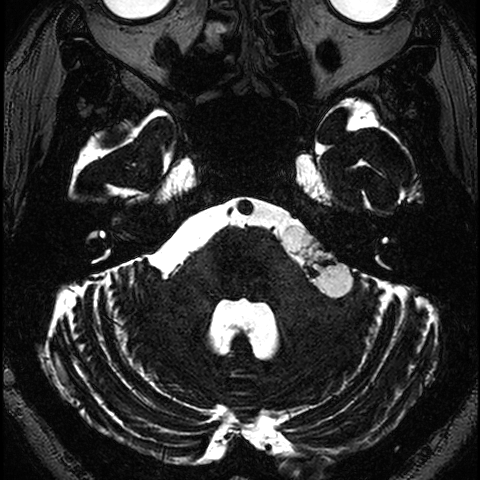
Routine clinical MRI of the inner ear region (axial, 3 T), male patient; right side of the patient on the left.
T2-weighted 3D DRIVE, slice 22 of 40 (counted upward, 0.5 mm apart).
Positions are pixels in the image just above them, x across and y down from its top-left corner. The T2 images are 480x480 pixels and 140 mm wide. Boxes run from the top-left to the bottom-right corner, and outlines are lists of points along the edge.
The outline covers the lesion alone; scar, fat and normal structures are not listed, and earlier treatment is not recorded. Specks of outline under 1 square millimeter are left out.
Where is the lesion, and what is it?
On the patient's left side there is a vestibular schwannoma (acoustic neuroma): outline (290, 226), (283, 236), (282, 249), (289, 255), (295, 254), (304, 259), (305, 267), (302, 273), (320, 294), (329, 298), (344, 298), (354, 285), (350, 266), (326, 249), (307, 229), (299, 225). On this slice it is 26 mm along its longest axis and 13 mm across. Its signal is lower than that of CSF on this sequence.
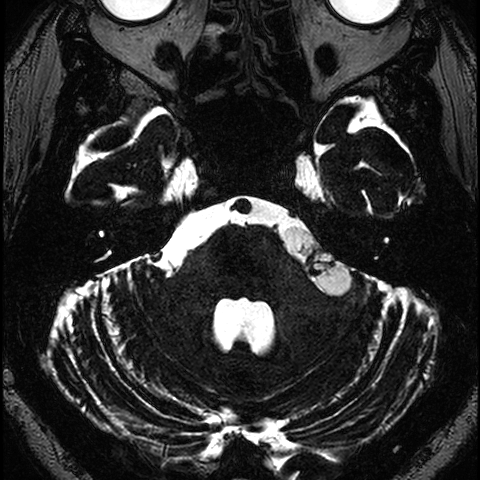
Slice 24 of 40.
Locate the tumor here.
Tumor: outline (288, 227), (283, 234), (283, 244), (290, 254), (299, 253), (304, 256), (305, 272), (320, 291), (328, 295), (342, 295), (347, 292), (352, 285), (352, 276), (348, 267), (326, 251), (309, 232), (297, 226). On this slice it is 26 mm along its longest axis and 11 mm across. It is darker than the cerebrospinal fluid.
These levels pass through the middle part of a left vestibular schwannoma (acoustic neuroma) that spans 13 mm from bottom to top.